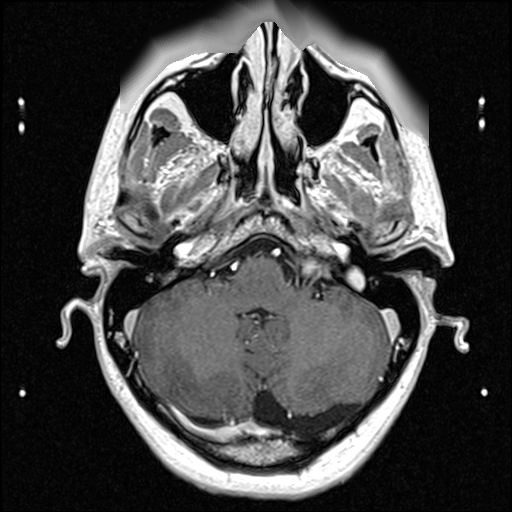
36-year-old male patient. Axial 1.5 T MRI through the skull base and posterior fossa, done to plan Gamma Knife treatment; right side of the patient on the left.
Slice 29 of 120, contrast-enhanced T1-weighted 3D gradient-echo (1.5 mm spacing, numbered from below).
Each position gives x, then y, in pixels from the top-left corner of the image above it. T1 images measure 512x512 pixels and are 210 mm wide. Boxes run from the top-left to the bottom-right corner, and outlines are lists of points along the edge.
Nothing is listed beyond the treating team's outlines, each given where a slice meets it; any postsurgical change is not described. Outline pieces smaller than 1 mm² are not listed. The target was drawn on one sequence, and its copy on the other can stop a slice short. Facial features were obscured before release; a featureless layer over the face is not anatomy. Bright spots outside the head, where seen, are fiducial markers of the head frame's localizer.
Vestibular schwannoma (acoustic neuroma) on the left, outline (321 266), (319 269), (310 274), (303 272), (304 264), (308 262), (315 262). Longest in-plane diameter 7.6 mm, perpendicular width 5 mm. It enhances and is brighter than brain. This slice clips the lower edge of the tumor.
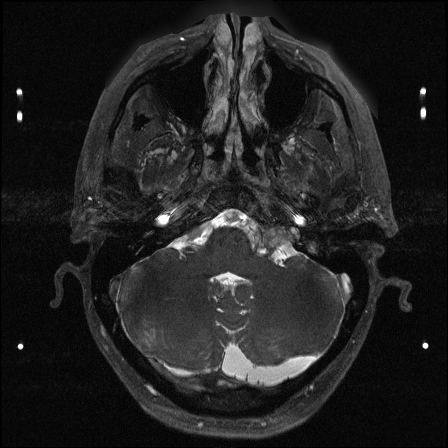
Slice 6 of 80, CISS (1.5 mm spacing, numbered from below).
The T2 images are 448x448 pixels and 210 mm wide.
The tumor on this image: outline (292 236), (291 239), (289 241), (288 246), (284 248), (278 246), (272 247), (272 246), (264 244), (263 242), (264 233), (266 230), (272 227), (276 228), (281 231), (287 231). Longest in-plane diameter 14 mm, perpendicular width 10 mm. Compared with the bright fluid it appears gray.
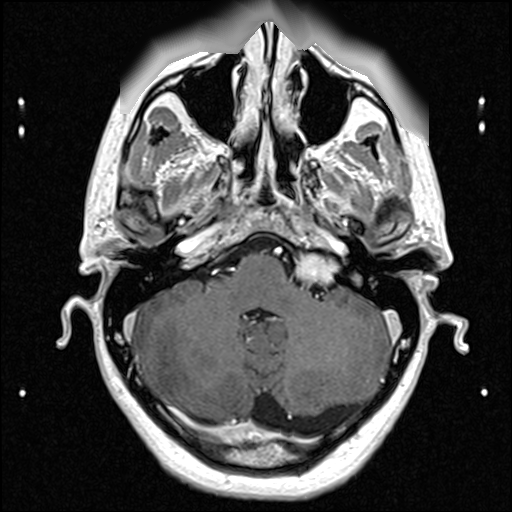
Contrast-enhanced T1-weighted 3D gradient-echo image at about the same level (slice 30 of 120).
The tumor on this image: outline (298 274), (298 261), (305 256), (310 254), (316 255), (324 260), (332 260), (339 266), (337 271), (334 273), (333 281), (327 284), (318 281), (309 282), (309 280), (299 277). Longest in-plane diameter 17 mm, perpendicular width 13 mm. The lesion enhances fairly homogeneously.
These levels pass through the lower part of a left vestibular schwannoma (acoustic neuroma) that spans 16 mm from bottom to top.